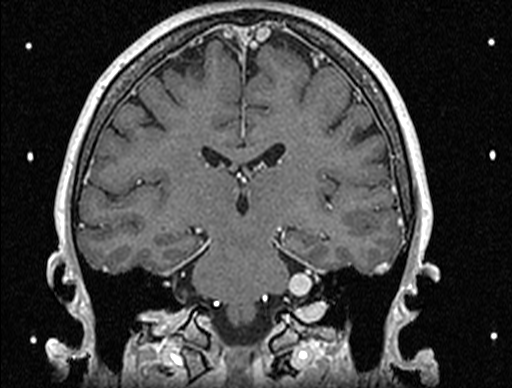
Stereotactic planning MRI (1.5 T), 63-year-old female patient, reformatted in the coronal plane from axial slices. Superior is up; the patient's left is on the viewer's right.
Coronal view, contrast-enhanced T1-weighted.
FINDINGS:
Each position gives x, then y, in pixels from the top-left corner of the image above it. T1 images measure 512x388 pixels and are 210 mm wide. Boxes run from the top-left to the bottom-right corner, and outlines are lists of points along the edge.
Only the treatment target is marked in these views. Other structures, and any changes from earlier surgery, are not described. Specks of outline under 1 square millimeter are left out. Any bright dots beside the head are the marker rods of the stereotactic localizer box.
Left vestibular schwannoma: box {"left": 289, "top": 273, "right": 312, "bottom": 297}. It measures 9.4 mm from side to side and 9.8 mm from top to bottom in this plane. The lesion enhances fairly homogeneously.
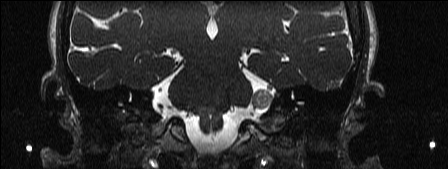
The same plane, heavily T2-weighted 3D CISS.
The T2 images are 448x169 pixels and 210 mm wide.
Schwannoma, box {"left": 253, "top": 89, "right": 273, "bottom": 110}. It measures 9.4 mm from side to side and 9.8 mm from top to bottom in this plane. Compared with the bright fluid it appears gray.
Summary:
From the outlines on all axial T1 slices, the tumor spans 13 mm from side to side, 12 mm from front to back and 10 mm from bottom to top; its volume is 0.56 cm³.